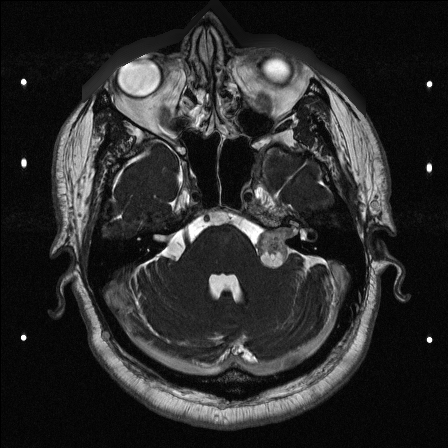
56-year-old man. Axial 1.5 T MRI through the skull base and posterior fossa, done to plan Gamma Knife treatment; right side of the patient on the left.
Slice 36 of 80, heavily T2-weighted 3D CISS (1.5 mm spacing, numbered from below).
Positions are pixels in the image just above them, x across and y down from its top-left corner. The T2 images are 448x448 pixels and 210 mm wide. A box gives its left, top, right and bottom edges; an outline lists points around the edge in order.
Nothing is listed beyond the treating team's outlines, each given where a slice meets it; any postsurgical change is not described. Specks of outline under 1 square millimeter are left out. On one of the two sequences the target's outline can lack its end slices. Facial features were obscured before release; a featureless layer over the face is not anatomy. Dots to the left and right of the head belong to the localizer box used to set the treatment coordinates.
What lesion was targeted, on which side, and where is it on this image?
Acoustic neuroma (vestibular schwannoma) on the left, box left=258, top=228, right=294, bottom=269. On this slice it is 22 mm along its longest axis and 17 mm across.
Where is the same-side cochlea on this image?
Left cochlea: 2 parts, box left=293, top=223, right=299, bottom=227; box left=290, top=221, right=293, bottom=224.
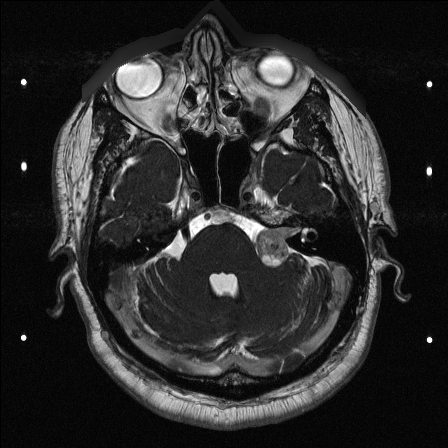
Heavily T2-weighted 3D CISS, one slice higher (37/80).
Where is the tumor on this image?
Schwannoma, box left=256, top=227, right=294, bottom=267. On this slice it is 20 mm along its longest axis and 18 mm across.
These levels pass through the middle part of a left acoustic neuroma (vestibular schwannoma) that spans 18 mm from bottom to top.
The shortest distance from the tumor to the cochlea, over all slices, is 1.7 mm.